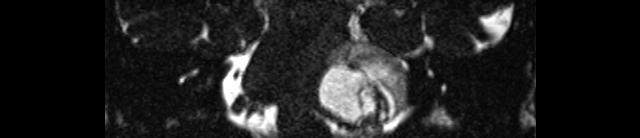
Coronal MRI of the internal auditory canals at 1.5 T in a male patient, from routine clinical care. The patient's right is on the left of the image. These are multiplanar reformats.
Slice 45 of 100, heavily T2-weighted (0.4 mm spacing, numbered from anterior to posterior).
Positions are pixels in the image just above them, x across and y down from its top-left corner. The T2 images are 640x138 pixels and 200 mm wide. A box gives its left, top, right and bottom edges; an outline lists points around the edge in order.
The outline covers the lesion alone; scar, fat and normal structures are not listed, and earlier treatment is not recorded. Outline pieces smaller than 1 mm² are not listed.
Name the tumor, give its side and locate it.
Vestibular schwannoma (acoustic neuroma) on the left, outline [352, 41], [327, 57], [328, 68], [317, 90], [325, 118], [380, 130], [408, 108], [408, 74], [399, 55], [368, 40]. On this slice it is 30 mm along its longest axis and 30 mm across.
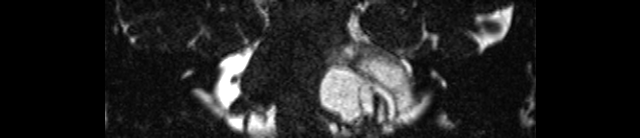
Slice 48 of 100.
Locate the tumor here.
Tumor: outline [326, 57], [327, 68], [318, 85], [325, 118], [356, 124], [360, 130], [381, 130], [400, 124], [404, 115], [417, 108], [416, 86], [410, 82], [409, 68], [400, 55], [359, 40], [348, 42]. On this slice it is 32 mm along its longest axis and 29 mm across.
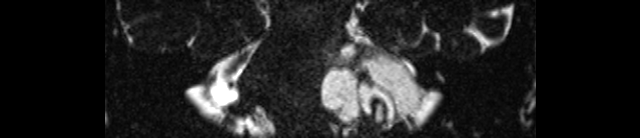
Slice 51 of 100.
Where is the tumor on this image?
Tumor: outline [326, 57], [327, 69], [318, 85], [325, 118], [349, 123], [360, 130], [381, 130], [406, 124], [421, 108], [422, 90], [414, 83], [403, 56], [387, 51], [384, 46], [352, 42]. On this slice it is 34 mm along its longest axis and 28 mm across.
These levels pass through the middle part of a left vestibular schwannoma (acoustic neuroma) that spans 34 mm from front to back.